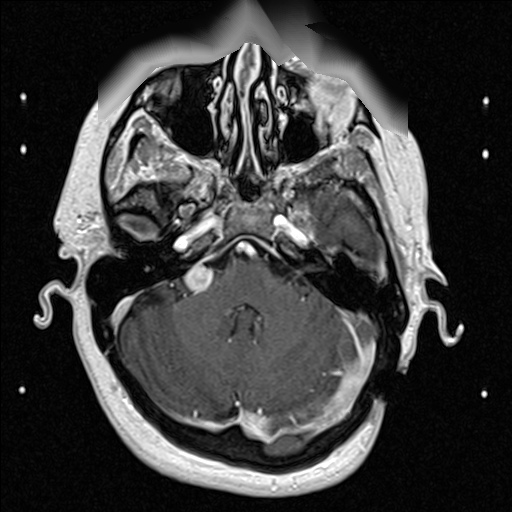
62-year-old female patient. Axial 1.5 T MRI through the skull base and posterior fossa, done to plan Gamma Knife treatment; right side of the patient on the left.
Contrast-enhanced T1-weighted 3D gradient-echo image, slice 40/120 from the bottom; slice spacing 1.5 mm.
FINDINGS:
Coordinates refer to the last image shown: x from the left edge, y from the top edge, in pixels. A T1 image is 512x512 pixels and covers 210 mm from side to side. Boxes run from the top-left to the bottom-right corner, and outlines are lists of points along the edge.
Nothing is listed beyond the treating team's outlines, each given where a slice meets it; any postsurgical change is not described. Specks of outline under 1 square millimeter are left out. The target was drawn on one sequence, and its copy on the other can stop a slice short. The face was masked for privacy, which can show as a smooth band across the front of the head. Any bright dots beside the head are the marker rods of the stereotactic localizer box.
Right vestibular schwannoma (acoustic neuroma): outline (202,264), (206,268), (212,270), (213,279), (211,284), (205,291), (202,292), (194,292), (191,290), (186,284), (184,280), (185,276), (195,265). It measures 12 x 12 mm on this slice (longest diameter and the width at right angles to it). Enhancement is strong and mostly uniform.
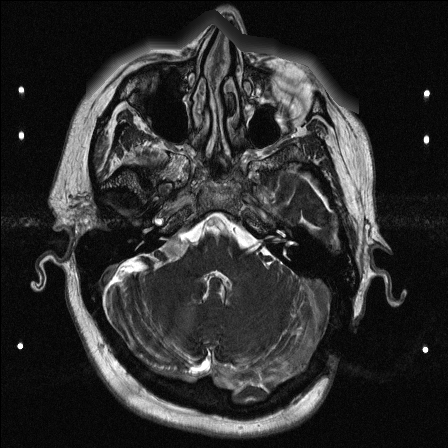
Nearly the same level, heavily T2-weighted 3D CISS, slice 28/80.
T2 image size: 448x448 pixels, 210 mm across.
The tumor on this image: outline (188,244), (186,253), (182,259), (178,261), (168,259), (163,250), (163,247), (172,237), (178,236), (183,240), (186,241). It measures 12 x 12 mm on this slice (longest diameter and the width at right angles to it). Its signal is lower than that of CSF on this sequence.
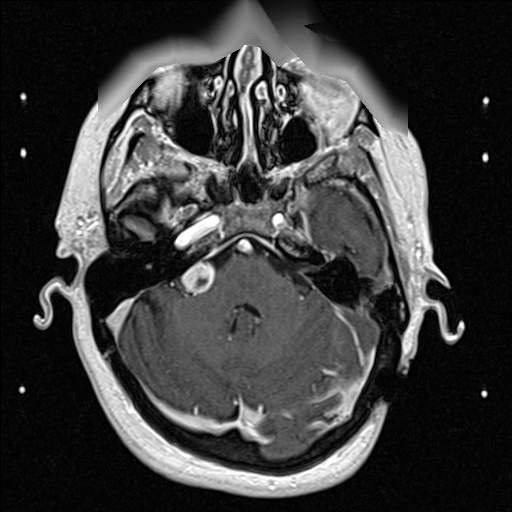
Slice 41 of 120, contrast-enhanced T1-weighted 3D gradient-echo.
The tumor on this image: outline (187,292), (182,281), (183,275), (200,261), (210,264), (215,272), (214,281), (210,288), (200,294). It measures 15 x 12 mm on this slice (longest diameter and the width at right angles to it). It enhances unevenly, with darker areas inside.
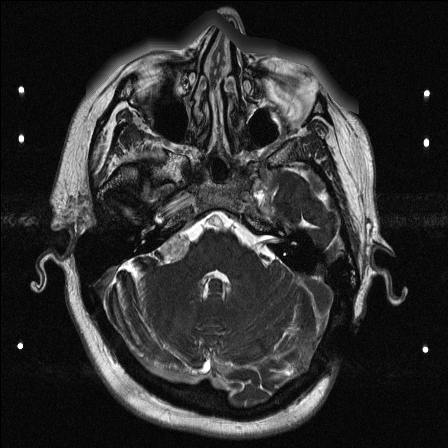
Nearly the same level, heavily T2-weighted 3D CISS, slice 29/80.
The tumor on this image: outline (188,238), (190,243), (189,248), (187,253), (183,259), (176,262), (164,260), (160,250), (160,247), (166,241), (176,234), (180,236), (184,236). It measures 15 x 12 mm on this slice (longest diameter and the width at right angles to it).
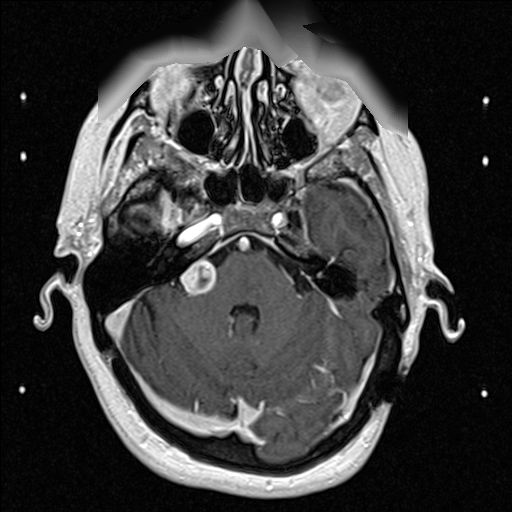
Slice 42 of 120, contrast-enhanced T1-weighted 3D gradient-echo.
The tumor on this image: outline (194,296), (185,290), (180,280), (181,276), (194,263), (200,259), (205,259), (211,263), (216,269), (215,284), (212,290), (206,293). It measures 16 x 14 mm on this slice (longest diameter and the width at right angles to it). It enhances unevenly, with darker areas inside.
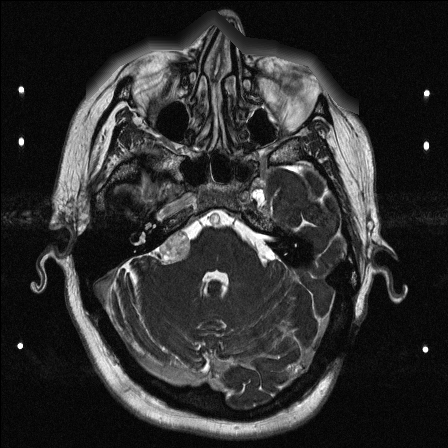
Nearly the same level, heavily T2-weighted 3D CISS, slice 30/80.
The tumor on this image: outline (190,242), (190,254), (187,258), (181,262), (171,264), (164,260), (159,250), (160,247), (171,235), (178,232), (185,235). It measures 16 x 14 mm on this slice (longest diameter and the width at right angles to it).
Impression:
These levels pass through the lower part of a right vestibular schwannoma (acoustic neuroma) that spans 22 mm from bottom to top.